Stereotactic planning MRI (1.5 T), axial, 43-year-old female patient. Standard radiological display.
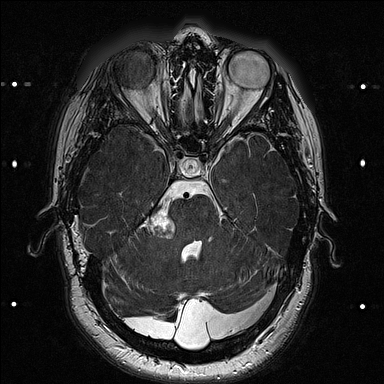
T2-weighted 3D turbo spin-echo image, slice 30/40 from the bottom; slice spacing 1.5 mm.
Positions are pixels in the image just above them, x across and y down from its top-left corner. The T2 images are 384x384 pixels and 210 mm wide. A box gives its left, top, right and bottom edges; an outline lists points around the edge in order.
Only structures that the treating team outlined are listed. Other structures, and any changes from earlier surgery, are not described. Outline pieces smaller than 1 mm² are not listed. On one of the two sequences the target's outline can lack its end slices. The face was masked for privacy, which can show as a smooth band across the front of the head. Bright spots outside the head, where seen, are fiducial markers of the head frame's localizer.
Vestibular schwannoma (acoustic neuroma) on the right, box left=147, top=212, right=175, bottom=238. On this slice it is 16 mm along its longest axis and 14 mm across.
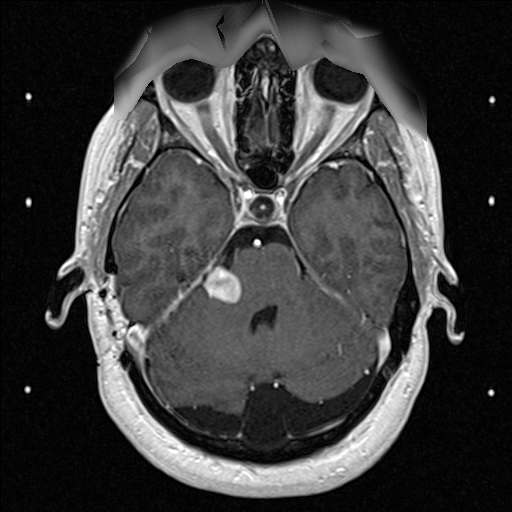
Nearly the same level, contrast-enhanced T1-weighted 3D gradient-echo, slice 45/120.
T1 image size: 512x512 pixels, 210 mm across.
The tumor on this image: box left=203, top=266, right=242, bottom=303. On this slice it is 17 mm along its longest axis and 15 mm across. It enhances strongly and fairly evenly.
This level passes through the upper part of the tumor, which is 24 mm tall in all.